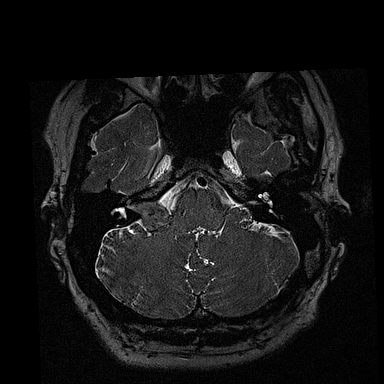
Axial MRI of the internal auditory canals at 3 T in a male patient, from routine clinical care. The patient's right is on the left of the image.
T2-weighted 3D SPACE image, slice 29/60 from the bottom; slice spacing 0.5 mm.
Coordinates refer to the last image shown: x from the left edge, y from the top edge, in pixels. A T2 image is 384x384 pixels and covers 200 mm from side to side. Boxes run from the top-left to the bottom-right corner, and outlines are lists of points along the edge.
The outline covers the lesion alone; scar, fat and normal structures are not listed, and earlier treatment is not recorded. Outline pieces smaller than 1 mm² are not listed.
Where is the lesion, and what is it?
Right vestibular schwannoma (acoustic neuroma): outline [127,206], [129,210], [132,210], [140,214], [141,218], [143,219], [143,227], [147,231], [155,231], [156,229], [166,225], [169,222], [170,213], [160,203], [144,202], [136,205], [129,204]. Longest in-plane diameter 23 mm, perpendicular width 16 mm. Its signal is lower than that of CSF on this sequence.
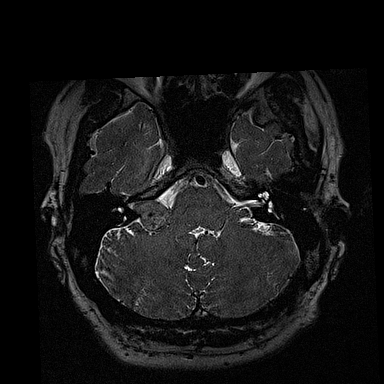
Slice 31 of 60.
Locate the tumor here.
Tumor: outline [133,206], [133,210], [141,215], [142,223], [148,230], [160,228], [167,223], [170,212], [168,207], [157,201], [147,200], [143,201], [142,203], [137,203]. Longest in-plane diameter 20 mm, perpendicular width 16 mm. Its signal is lower than that of CSF on this sequence.
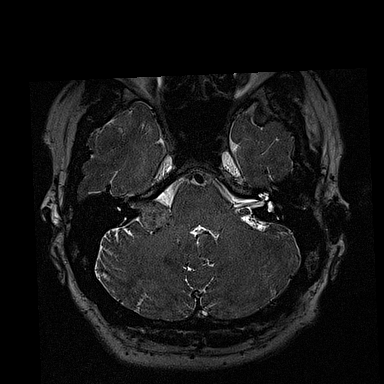
Slice 33 of 60.
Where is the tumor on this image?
Tumor: outline [131,207], [132,209], [141,210], [141,223], [143,227], [148,231], [157,231], [161,229], [170,220], [170,212], [168,208], [165,205], [158,202], [149,202], [149,201], [137,202], [133,207]. Longest in-plane diameter 21 mm, perpendicular width 16 mm. It is darker than the cerebrospinal fluid.
The tumor is at its widest on slice 29: 23 x 16 mm. Over all slices it is 16 mm tall, with a volume of 2.1 cm³.